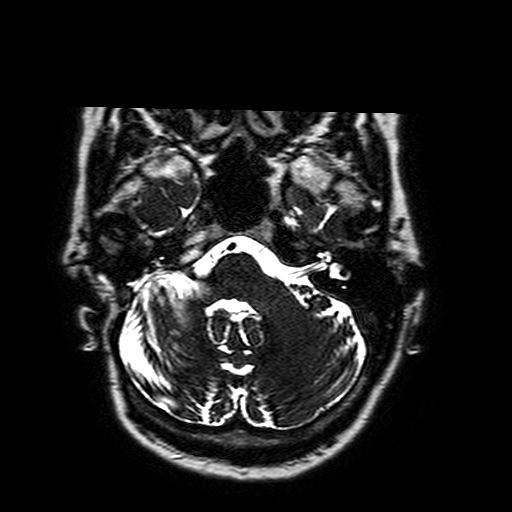
Axial 1.5 T MRI through the temporal bones and posterior fossa of a woman; standard radiological display.
Heavily T2-weighted, slice 39 of 72 (counted upward, 0.6 mm apart).
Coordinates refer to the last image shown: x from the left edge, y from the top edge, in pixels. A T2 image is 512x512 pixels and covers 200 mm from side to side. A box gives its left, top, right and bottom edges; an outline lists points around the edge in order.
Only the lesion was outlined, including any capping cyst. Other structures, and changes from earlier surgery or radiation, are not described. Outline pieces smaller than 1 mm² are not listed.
There is a right-sided vestibular schwannoma (acoustic neuroma), box x1=185, y1=267, x2=197, y2=280. Longest in-plane diameter 6.3 mm, perpendicular width 3.9 mm.
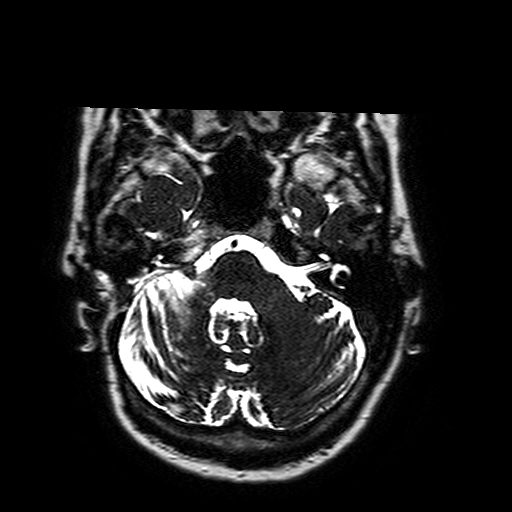
Slice 41 of 72, 1.2 mm higher.
Schwannoma, box x1=182, y1=264, x2=196, y2=280. Longest in-plane diameter 6.9 mm, perpendicular width 5.6 mm.
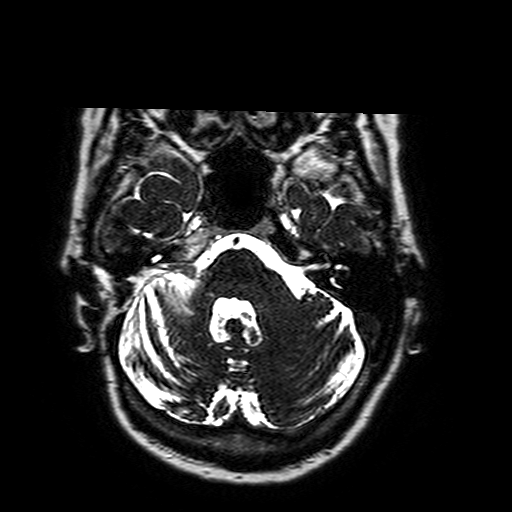
Slice 43 of 72, 1.2 mm higher.
Schwannoma, outline (x=172, y=265), (x=172, y=270), (x=173, y=271), (x=174, y=270), (x=181, y=270), (x=182, y=274), (x=184, y=274), (x=190, y=280), (x=195, y=279), (x=195, y=276), (x=196, y=276), (x=196, y=268), (x=195, y=267), (x=193, y=267), (x=191, y=265). Longest in-plane diameter 10 mm, perpendicular width 5.7 mm. Its signal is lower than that of CSF on this sequence.
These levels pass through the lower part of a right vestibular schwannoma (acoustic neuroma) that spans 6 mm from bottom to top.